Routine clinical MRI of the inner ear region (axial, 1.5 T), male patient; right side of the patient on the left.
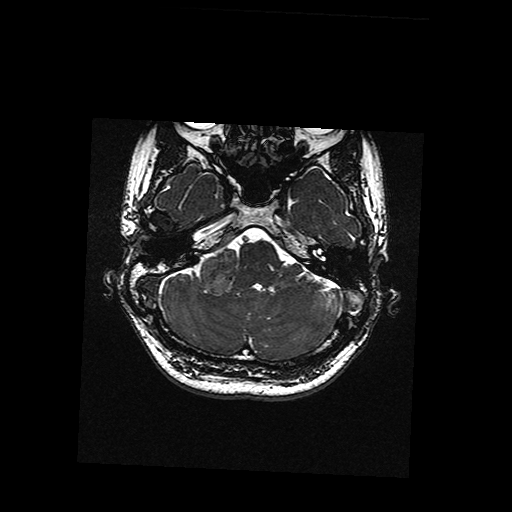
High-resolution T2-weighted (FIESTA) image, slice 82/144 from the bottom; slice spacing 0.4 mm.
FINDINGS:
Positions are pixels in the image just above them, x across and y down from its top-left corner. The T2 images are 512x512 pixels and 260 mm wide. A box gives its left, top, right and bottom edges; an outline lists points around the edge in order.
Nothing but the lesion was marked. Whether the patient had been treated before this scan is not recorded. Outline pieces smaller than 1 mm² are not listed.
Right vestibular schwannoma (acoustic neuroma): outline [234,250], [225,248], [222,253], [209,257], [203,262], [200,269], [200,289], [204,293], [215,296], [223,296], [237,263], [237,257]. It measures 26 x 18 mm on this slice (longest diameter and the width at right angles to it). Compared with the bright fluid it appears gray.
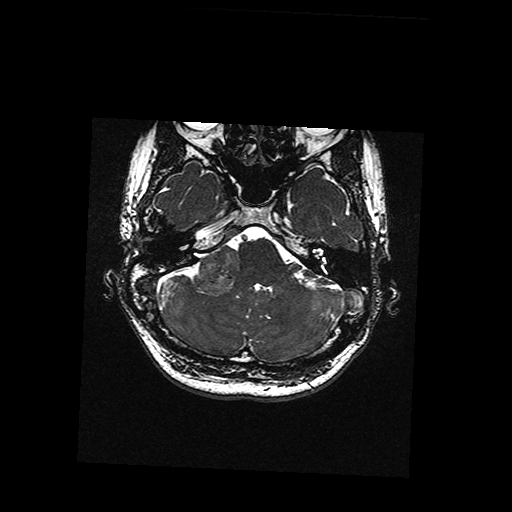
Slice 85 of 144.
Tumor: outline [237,250], [226,245], [218,252], [214,252], [205,257], [200,264], [199,275], [194,278], [195,283], [207,291], [219,292], [221,294], [226,294], [232,290], [235,286], [234,282], [239,276], [241,267]. It measures 27 x 22 mm on this slice (longest diameter and the width at right angles to it). Compared with the bright fluid it appears gray.
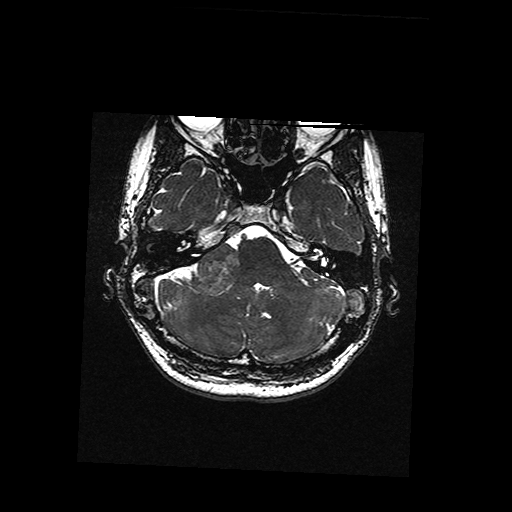
Slice 88 of 144.
Tumor: outline [230,244], [222,243], [201,258], [197,264], [197,275], [192,274], [192,285], [201,293], [219,295], [227,293], [237,283], [241,274], [240,256], [237,250], [232,248]. It measures 29 x 22 mm on this slice (longest diameter and the width at right angles to it). It is darker than the cerebrospinal fluid.
Impression:
These levels pass through the lower part of a right vestibular schwannoma (acoustic neuroma) that spans 24 mm from bottom to top.